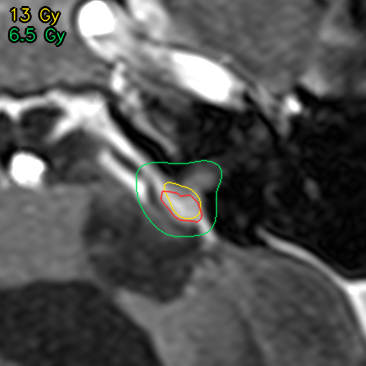
Close-up axial MR images (50 mm field) with the lines of a single-session Gamma Knife plan; 28-year-old woman, patient's left on the viewer's right.
Lower level, contrast-enhanced T1-weighted 3D gradient-echo.
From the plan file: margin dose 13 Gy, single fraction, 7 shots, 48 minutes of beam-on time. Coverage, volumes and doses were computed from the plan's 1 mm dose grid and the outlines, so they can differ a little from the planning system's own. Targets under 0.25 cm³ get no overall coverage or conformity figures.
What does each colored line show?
Red: the target, a left vestibular schwannoma. Yellow: the 13 Gy prescription isodose line. Green: the 6.5 Gy line, half the prescription. On this slice about 75% of the target is inside the prescription isodose, and the rest lies outside it.
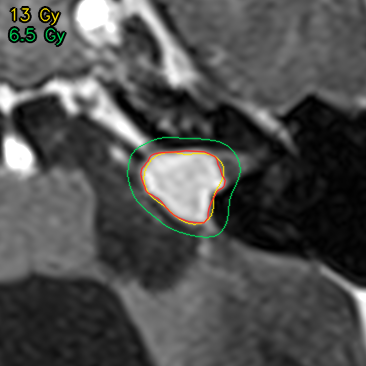
Level of the largest cross-section, contrast-enhanced T1-weighted 3D gradient-echo.
On this slice about 95% of the target is inside the prescription isodose.
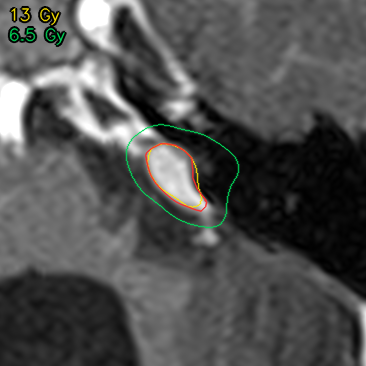
Contrast-enhanced T1-weighted 3D gradient-echo, upper part of the target.
On this slice about 93% of the target is inside the prescription isodose.
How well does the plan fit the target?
The target volume is 0.48 cm³ and the prescription isodose volume is 0.48 cm³. Coverage is about 92% and selectivity about 0.92, for a Paddick conformity index of about 0.85. The gradient index is about 3.0. The maximum dose is about 26 Gy, so the prescription falls on the 51% isodose.